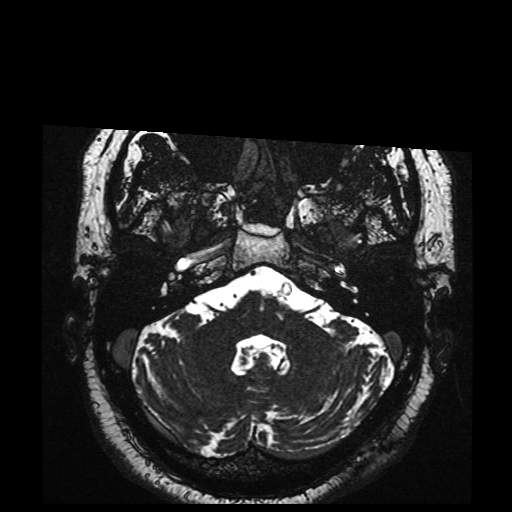
Axial MRI of the internal auditory canals at 1.5 T in a man, from routine clinical care. The patient's right is on the left of the image.
FIESTA image, slice 43/108 from the bottom; slice spacing 0.4 mm.
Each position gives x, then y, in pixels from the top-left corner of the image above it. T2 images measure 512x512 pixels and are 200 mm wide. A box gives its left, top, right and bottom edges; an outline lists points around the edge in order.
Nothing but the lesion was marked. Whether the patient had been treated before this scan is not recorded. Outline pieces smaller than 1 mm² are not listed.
On the patient's right side there is an acoustic neuroma (vestibular schwannoma): box (x1=174 y1=284 x2=182 y2=289). It measures 3.4 x 2.9 mm on this slice (longest diameter and the width at right angles to it). This slice clips the lower edge of the tumor.
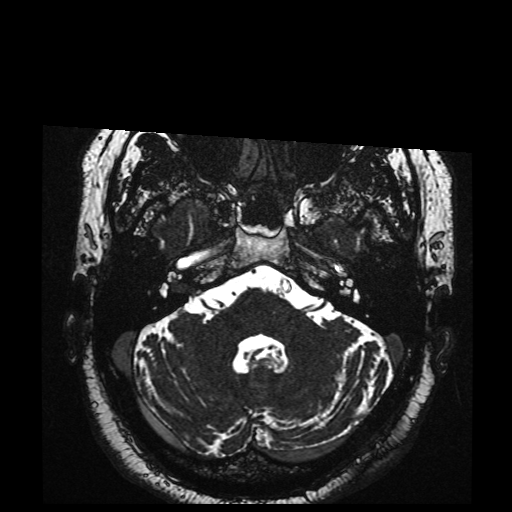
Slice 46 of 108, 1.2 mm higher.
The tumor on this image: outline (171,284), (171,291), (172,292), (195,294), (195,289), (189,285), (179,283), (179,282), (173,282). It measures 10 x 5 mm on this slice (longest diameter and the width at right angles to it). It is darker than the cerebrospinal fluid.
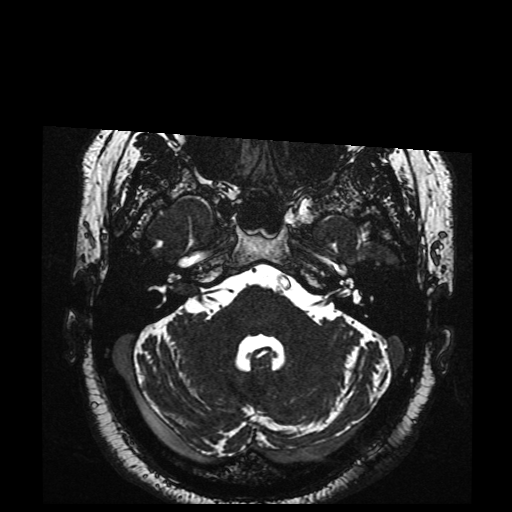
Slice 49 of 108, 1.2 mm higher.
The tumor on this image: outline (174,283), (174,292), (177,292), (179,294), (182,294), (185,296), (192,296), (198,292), (198,288), (194,284), (185,283), (182,281), (175,281), (175,283). It measures 9.9 x 5.6 mm on this slice (longest diameter and the width at right angles to it).
These levels pass through the lower part of a right acoustic neuroma (vestibular schwannoma) that spans 5.2 mm from bottom to top.